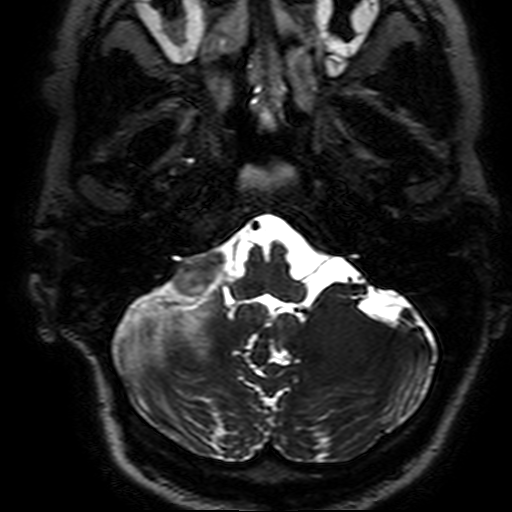
Routine MRI of the internal auditory meatuses and cerebellopontine angles, axial plane, 3 T, female patient. The patient's left is on the viewer's right. The slices are somewhat oblique; heights and depths follow the stack.
T2-weighted 3D DRIVE image, slice 32/76 from the bottom; slice spacing 0.5 mm.
FINDINGS:
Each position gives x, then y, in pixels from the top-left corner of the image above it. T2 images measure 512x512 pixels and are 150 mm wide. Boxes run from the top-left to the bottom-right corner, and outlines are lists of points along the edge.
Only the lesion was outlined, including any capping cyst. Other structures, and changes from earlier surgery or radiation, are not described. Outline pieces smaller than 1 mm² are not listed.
Vestibular schwannoma on the right, box x1=173, y1=250, x2=226, y2=297. On this slice it is 18 mm along its longest axis and 10 mm across. Its signal is lower than that of CSF on this sequence.
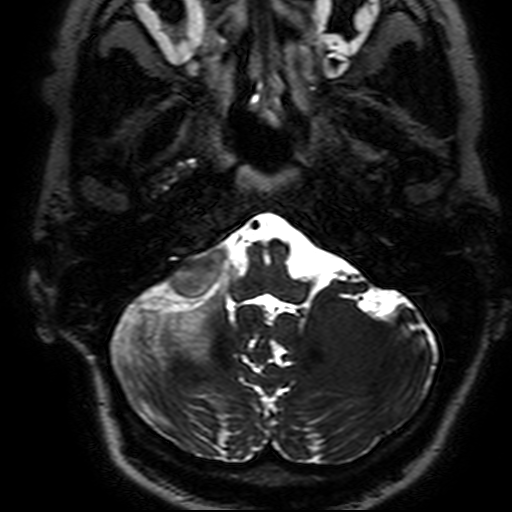
Slice 34 of 76.
Schwannoma, box x1=171, y1=246, x2=226, y2=298. On this slice it is 20 mm along its longest axis and 11 mm across.
Impression:
These levels pass through the lower part of a right vestibular schwannoma that spans 18 mm from bottom to top.